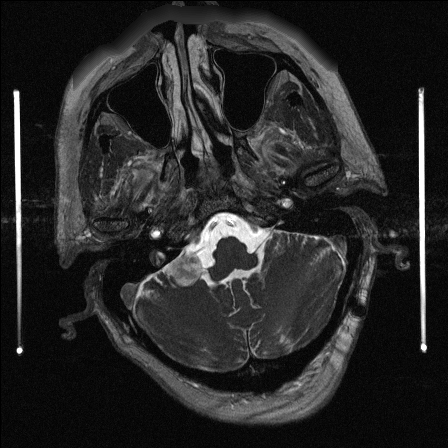
Axial MRI of the head at 1.5 T in a 66-year-old woman, acquired for Gamma Knife radiosurgery planning. The patient's right is on the left of the image.
High-resolution T2-weighted (CISS) image, slice 15/80 from the bottom; slice spacing 1.5 mm.
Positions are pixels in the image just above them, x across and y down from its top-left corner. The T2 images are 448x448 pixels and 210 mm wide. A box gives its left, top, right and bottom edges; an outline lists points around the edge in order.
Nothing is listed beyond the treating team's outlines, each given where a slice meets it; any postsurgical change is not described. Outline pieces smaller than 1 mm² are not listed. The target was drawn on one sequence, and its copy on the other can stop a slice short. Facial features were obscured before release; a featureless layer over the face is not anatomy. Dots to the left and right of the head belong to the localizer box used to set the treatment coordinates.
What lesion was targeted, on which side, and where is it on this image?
Acoustic neuroma (vestibular schwannoma) on the right, outline [195,255], [198,266], [197,279], [194,282], [192,283], [191,284], [182,284], [179,283], [173,277], [173,269], [175,260], [182,253], [189,253]. Longest in-plane diameter 15 mm, perpendicular width 13 mm. It is darker than the cerebrospinal fluid.
This level passes through the lower part of the tumor, which is 21 mm tall in all.